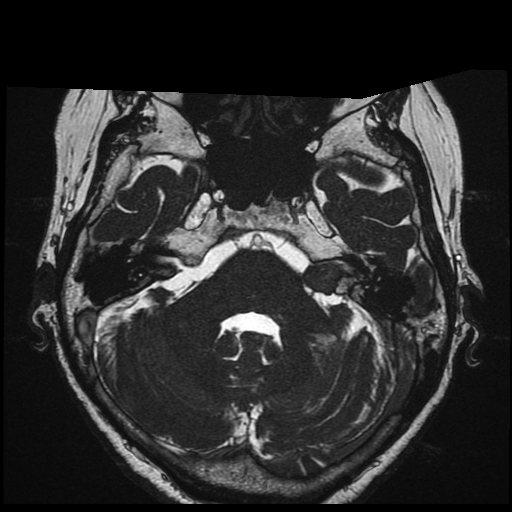
Routine MRI of the internal auditory meatuses and cerebellopontine angles, axial plane, 1.5 T, woman. The patient's left is on the viewer's right.
High-resolution T2-weighted (FIESTA), slice 29 of 64 (counted upward, 0.5 mm apart).
Findings:
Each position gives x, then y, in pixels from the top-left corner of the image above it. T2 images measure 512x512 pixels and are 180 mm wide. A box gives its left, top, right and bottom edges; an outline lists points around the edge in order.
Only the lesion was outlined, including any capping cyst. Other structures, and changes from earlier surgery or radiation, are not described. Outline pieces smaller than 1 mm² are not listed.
There is a left-sided vestibular schwannoma (acoustic neuroma), box {"x1": 303, "y1": 263, "x2": 344, "y2": 294}. On this slice it is 15 mm along its longest axis and 13 mm across. Its signal is lower than that of CSF on this sequence.
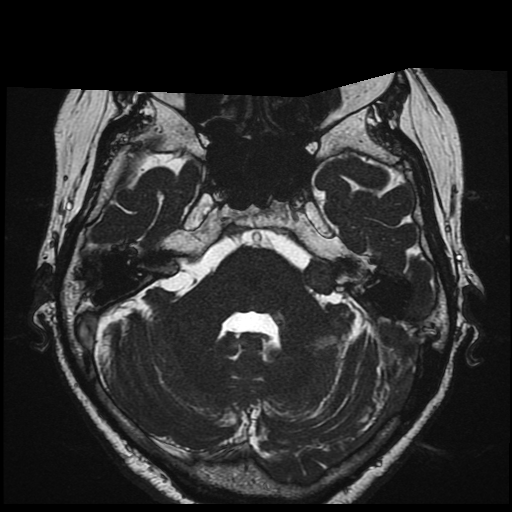
Slice 31 of 64, 1 mm higher.
The tumor on this image: box {"x1": 304, "y1": 260, "x2": 344, "y2": 295}. On this slice it is 15 mm along its longest axis and 14 mm across. It is darker than the cerebrospinal fluid.
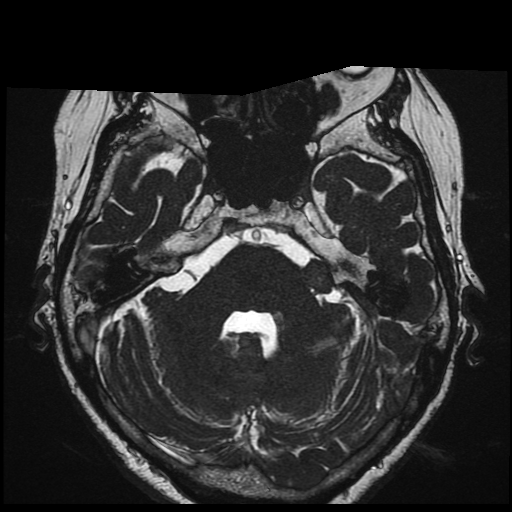
Slice 33 of 64, 1 mm higher.
The tumor on this image: box {"x1": 302, "y1": 259, "x2": 332, "y2": 294}. On this slice it is 13 mm along its longest axis and 11 mm across.
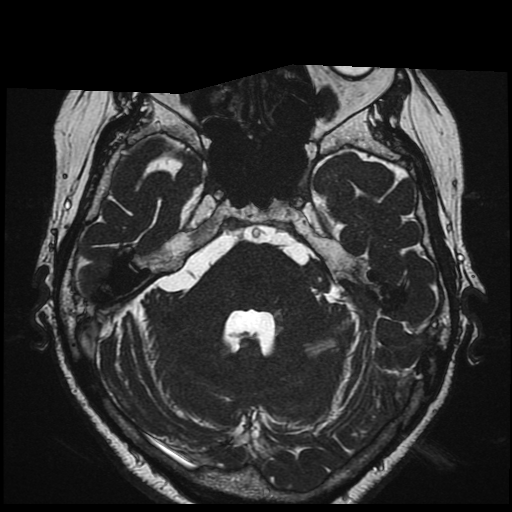
Slice 35 of 64, 1 mm higher.
The tumor on this image: box {"x1": 303, "y1": 260, "x2": 331, "y2": 293}. On this slice it is 14 mm along its longest axis and 9.3 mm across. Its signal is lower than that of CSF on this sequence.
IMPRESSION:
These levels pass through the upper part of a left vestibular schwannoma (acoustic neuroma) that spans 11 mm from bottom to top.